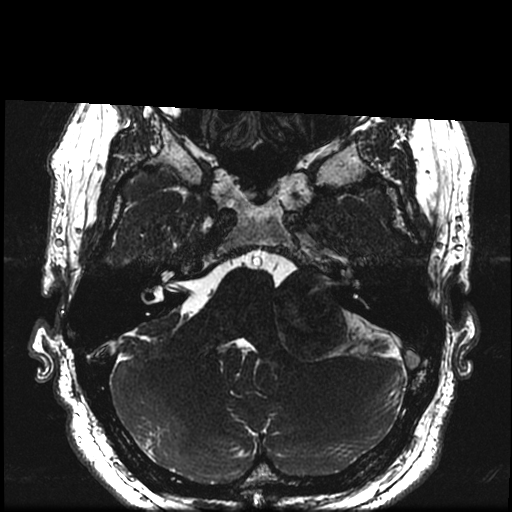
Routine MRI of the internal auditory meatuses and cerebellopontine angles, axial plane, 3 T, man. The patient's left is on the viewer's right.
Slice 34 of 72, high-resolution T2-weighted (FIESTA) (0.5 mm spacing, numbered from below).
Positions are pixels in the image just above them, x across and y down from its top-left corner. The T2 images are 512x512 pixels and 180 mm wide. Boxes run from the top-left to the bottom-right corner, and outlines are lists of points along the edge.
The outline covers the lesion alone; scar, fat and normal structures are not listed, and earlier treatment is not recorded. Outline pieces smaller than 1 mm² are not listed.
Vestibular schwannoma on the left, outline [291, 273], [274, 295], [279, 335], [291, 355], [301, 359], [320, 359], [344, 343], [347, 323], [317, 272]. It measures 32 x 24 mm on this slice (longest diameter and the width at right angles to it). It is darker than the cerebrospinal fluid.
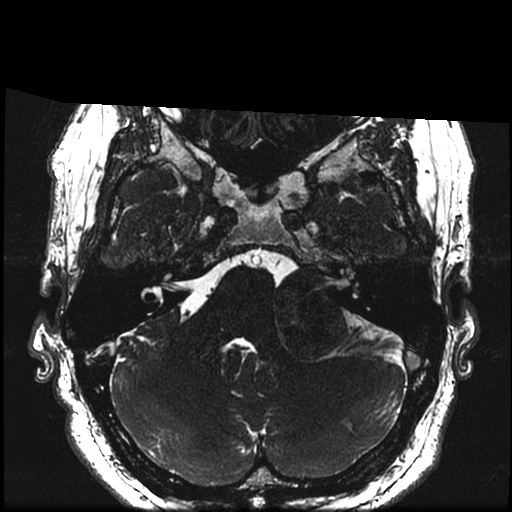
Slice 36 of 72, 1 mm higher.
The tumor on this image: outline [304, 266], [278, 283], [272, 308], [280, 336], [290, 354], [301, 359], [318, 359], [344, 342], [348, 327], [341, 309], [322, 288], [322, 274], [311, 266]. It measures 33 x 25 mm on this slice (longest diameter and the width at right angles to it).
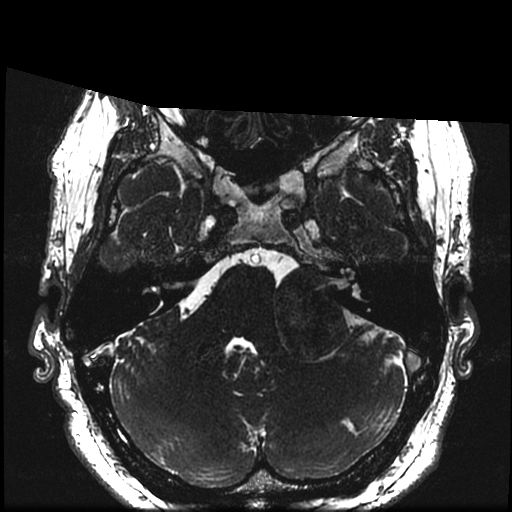
Slice 38 of 72, 1 mm higher.
The tumor on this image: outline [299, 268], [284, 276], [277, 288], [277, 322], [292, 355], [298, 359], [317, 359], [343, 342], [348, 333], [341, 307], [322, 290], [323, 285], [332, 281], [331, 276], [321, 274], [315, 268]. It measures 33 x 24 mm on this slice (longest diameter and the width at right angles to it). It is darker than the cerebrospinal fluid.
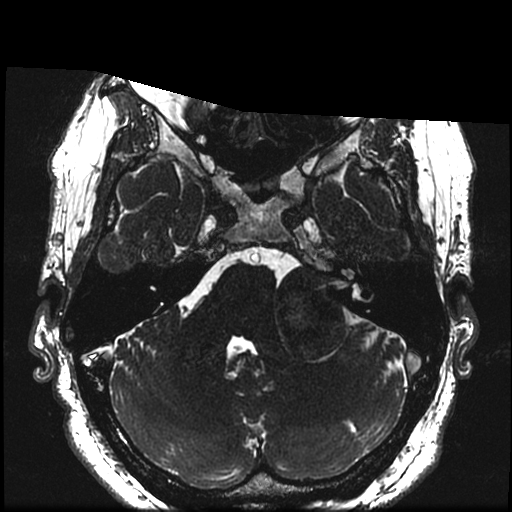
Slice 40 of 72, 1 mm higher.
The tumor on this image: outline [300, 266], [290, 270], [281, 280], [276, 295], [276, 313], [286, 353], [294, 359], [308, 362], [326, 358], [336, 351], [342, 340], [344, 317], [340, 304], [329, 291], [332, 279], [310, 267]. It measures 34 x 24 mm on this slice (longest diameter and the width at right angles to it).
These levels pass through the middle part of a left vestibular schwannoma that spans 28 mm from bottom to top.